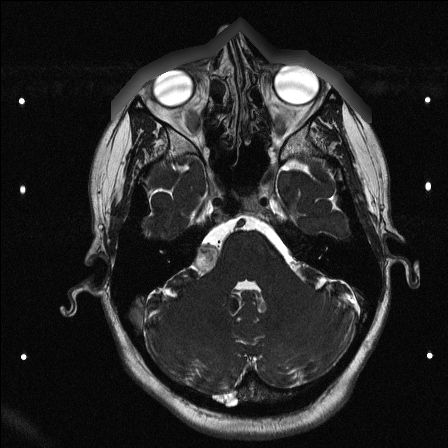
Stereotactic planning MRI (1.5 T), axial, 50-year-old woman. Standard radiological display.
High-resolution T2-weighted (CISS) image, slice 35/80 from the bottom; slice spacing 1.5 mm.
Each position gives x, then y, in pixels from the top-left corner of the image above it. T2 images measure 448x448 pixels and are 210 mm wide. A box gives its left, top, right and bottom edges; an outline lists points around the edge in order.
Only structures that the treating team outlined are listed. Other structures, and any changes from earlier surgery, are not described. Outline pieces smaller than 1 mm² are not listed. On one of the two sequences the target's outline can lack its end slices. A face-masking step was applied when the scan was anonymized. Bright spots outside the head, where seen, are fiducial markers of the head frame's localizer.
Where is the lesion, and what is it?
On the patient's right side there is a vestibular schwannoma (acoustic neuroma): box [194, 245, 219, 273]. Longest in-plane diameter 13 mm, perpendicular width 12 mm.
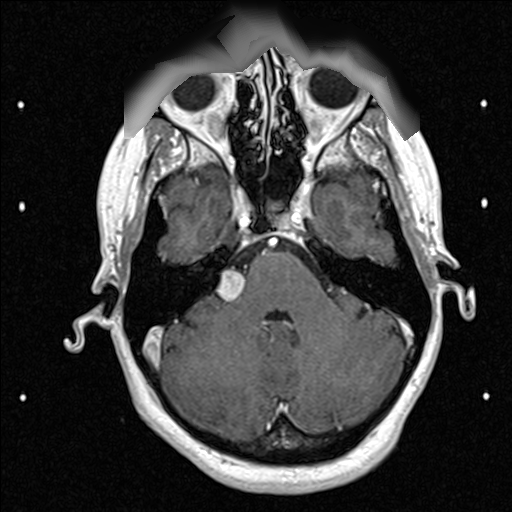
Contrast-enhanced T1-weighted 3D gradient-echo image at about the same level (slice 39 of 120).
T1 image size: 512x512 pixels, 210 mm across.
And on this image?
Schwannoma, box [217, 270, 246, 302]. Longest in-plane diameter 13 mm, perpendicular width 11 mm. Enhancement is strong and mostly uniform.
This level passes through the upper part of a right vestibular schwannoma (acoustic neuroma) that spans 12 mm from bottom to top.